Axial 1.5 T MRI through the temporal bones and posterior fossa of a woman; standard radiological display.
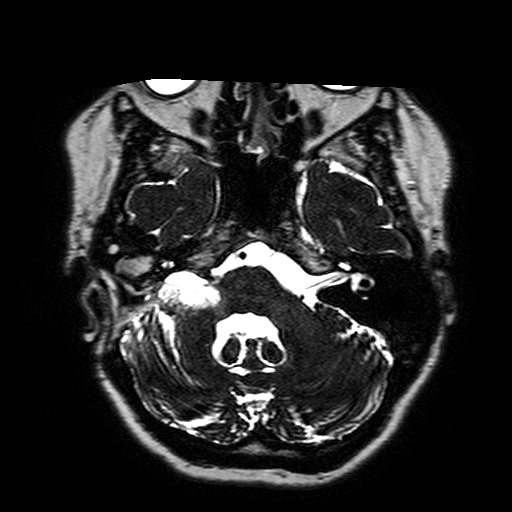
Slice 40 of 72, T2-weighted 3D DRIVE (0.6 mm spacing, numbered from below).
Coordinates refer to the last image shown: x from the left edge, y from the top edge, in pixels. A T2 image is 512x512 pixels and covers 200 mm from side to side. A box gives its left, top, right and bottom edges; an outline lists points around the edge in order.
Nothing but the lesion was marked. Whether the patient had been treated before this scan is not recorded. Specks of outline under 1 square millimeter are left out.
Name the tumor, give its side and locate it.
On the patient's right side there is a vestibular schwannoma: box x1=198, y1=269, x2=215, y2=282. It measures 7.4 x 4.5 mm on this slice (longest diameter and the width at right angles to it).
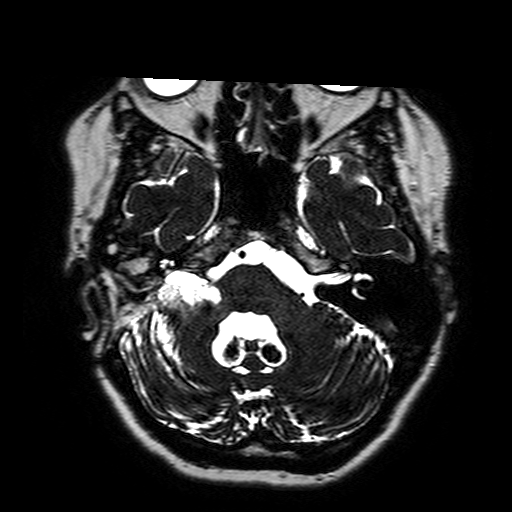
Slice 42 of 72.
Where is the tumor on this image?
The tumor on this image: box x1=194, y1=268, x2=209, y2=280. It measures 6.2 x 4.3 mm on this slice (longest diameter and the width at right angles to it).
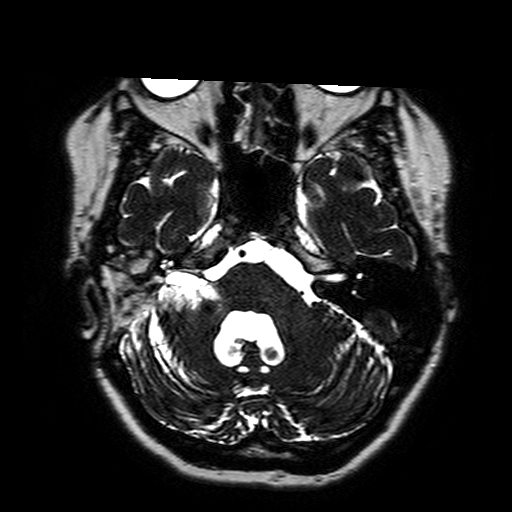
Slice 44 of 72.
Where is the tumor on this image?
The tumor on this image: box x1=199, y1=273, x2=203, y2=278. It measures 2.2 x 2.1 mm on this slice (longest diameter and the width at right angles to it). The tumor's outline ends on this slice.
These levels pass through the upper part of a right vestibular schwannoma that spans 7.2 mm from bottom to top.